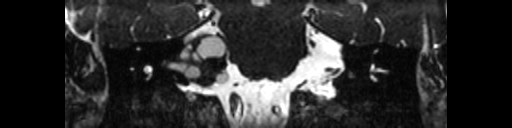
Routine MRI of the internal auditory meatuses and cerebellopontine angles, coronal plane, 1.5 T, male patient. The patient's left is on the viewer's right. These are multiplanar reformats.
Slice 34 of 75, CISS (0.4 mm spacing, numbered from anterior to posterior).
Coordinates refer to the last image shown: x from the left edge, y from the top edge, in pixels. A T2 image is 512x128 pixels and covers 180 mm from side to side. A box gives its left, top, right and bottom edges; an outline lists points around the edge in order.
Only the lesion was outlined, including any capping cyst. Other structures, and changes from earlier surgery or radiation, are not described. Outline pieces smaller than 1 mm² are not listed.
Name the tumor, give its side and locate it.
There is a right-sided vestibular schwannoma, outline (x=200, y=32), (x=198, y=36), (x=186, y=39), (x=177, y=58), (x=162, y=60), (x=159, y=65), (x=163, y=65), (x=165, y=70), (x=175, y=70), (x=194, y=85), (x=208, y=87), (x=218, y=80), (x=227, y=79), (x=228, y=48), (x=226, y=41), (x=220, y=36). It measures 25 x 19 mm on this slice (longest diameter and the width at right angles to it). Compared with the bright fluid it appears gray.
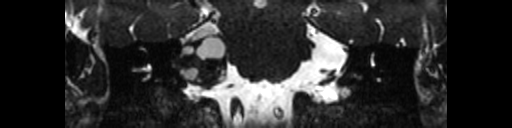
Slice 37 of 75, 1.2 mm further back.
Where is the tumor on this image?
Schwannoma, outline (x=204, y=25), (x=196, y=29), (x=194, y=35), (x=189, y=37), (x=178, y=50), (x=179, y=58), (x=177, y=60), (x=167, y=60), (x=164, y=65), (x=171, y=65), (x=190, y=85), (x=211, y=88), (x=228, y=77), (x=226, y=61), (x=228, y=45), (x=224, y=38), (x=216, y=35), (x=214, y=28). It measures 24 x 22 mm on this slice (longest diameter and the width at right angles to it). Compared with the bright fluid it appears gray.
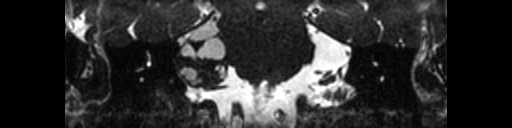
Slice 40 of 75, 1.2 mm further back.
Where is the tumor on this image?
Schwannoma, outline (x=205, y=23), (x=199, y=25), (x=181, y=44), (x=177, y=51), (x=177, y=59), (x=170, y=60), (x=168, y=63), (x=175, y=67), (x=176, y=74), (x=187, y=86), (x=211, y=91), (x=216, y=90), (x=228, y=77), (x=226, y=61), (x=228, y=46), (x=217, y=34), (x=217, y=29), (x=212, y=24). It measures 24 x 22 mm on this slice (longest diameter and the width at right angles to it). Its signal is lower than that of CSF on this sequence.
These levels pass through the middle part of a right vestibular schwannoma that spans 24 mm from front to back.